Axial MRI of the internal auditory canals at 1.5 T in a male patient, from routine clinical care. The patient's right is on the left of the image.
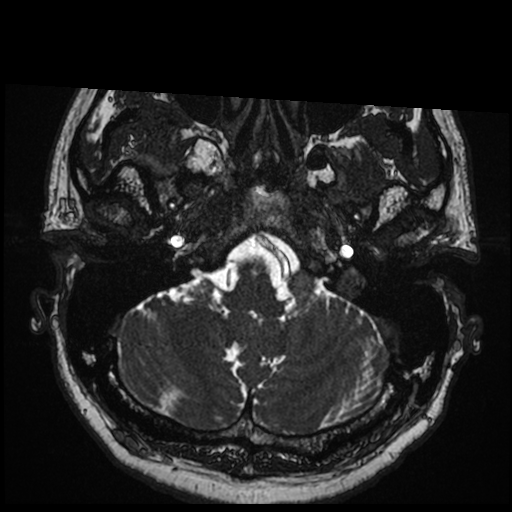
High-resolution T2-weighted (FIESTA) image, slice 40/116 from the bottom; slice spacing 0.5 mm.
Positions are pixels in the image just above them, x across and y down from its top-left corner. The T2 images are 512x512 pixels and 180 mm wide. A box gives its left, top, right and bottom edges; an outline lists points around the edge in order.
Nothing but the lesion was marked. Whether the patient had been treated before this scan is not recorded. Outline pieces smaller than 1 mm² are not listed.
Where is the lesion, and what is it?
There is a left-sided vestibular schwannoma (acoustic neuroma), box (x1=288 y1=272 x2=314 y2=303). Longest in-plane diameter 11 mm, perpendicular width 9.8 mm. Compared with the bright fluid it appears gray.
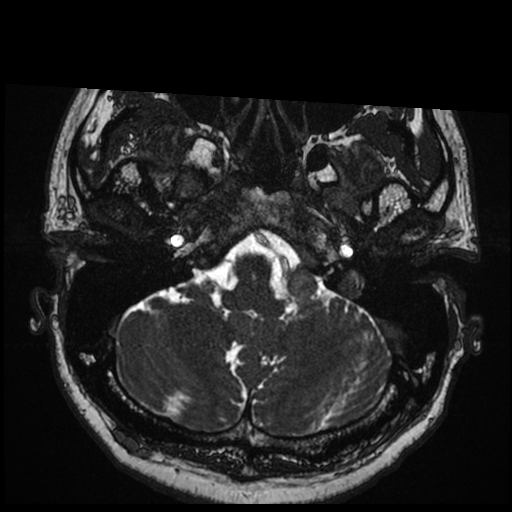
1 mm higher: slice 42/116.
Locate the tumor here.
The tumor on this image: box (x1=287 y1=270 x2=317 y2=302). Longest in-plane diameter 12 mm, perpendicular width 11 mm. Its signal is lower than that of CSF on this sequence.
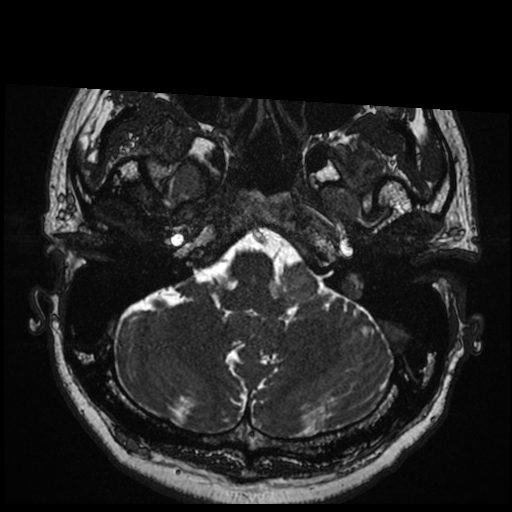
1 mm higher: slice 44/116.
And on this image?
The tumor on this image: box (x1=281 y1=263 x2=318 y2=302). Longest in-plane diameter 14 mm, perpendicular width 12 mm.
These levels pass through the lower part of a left vestibular schwannoma (acoustic neuroma) that spans 18 mm from bottom to top.